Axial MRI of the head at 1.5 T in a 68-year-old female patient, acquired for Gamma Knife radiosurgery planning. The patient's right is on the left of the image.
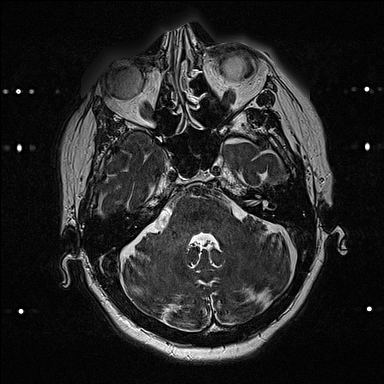
T2-weighted 3D turbo spin-echo, slice 26 of 40 (counted upward, 1.5 mm apart).
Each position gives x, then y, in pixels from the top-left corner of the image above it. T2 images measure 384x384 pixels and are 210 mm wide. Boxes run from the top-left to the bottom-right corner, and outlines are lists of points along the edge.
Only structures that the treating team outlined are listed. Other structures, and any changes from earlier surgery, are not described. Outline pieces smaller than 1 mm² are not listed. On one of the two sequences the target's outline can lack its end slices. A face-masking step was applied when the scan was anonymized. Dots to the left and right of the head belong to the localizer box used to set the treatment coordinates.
Vestibular schwannoma (acoustic neuroma) on the right, outline (167,209), (170,213), (169,220), (164,226), (160,226), (158,224), (156,218), (163,209). On this slice it is 10 mm along its longest axis and 7.1 mm across.
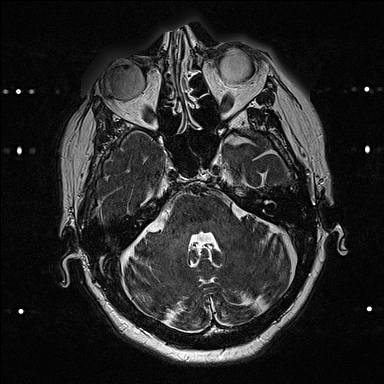
Next slice up, T2-weighted 3D turbo spin-echo (27 of 40).
Tumor: box (x1=161 y1=210 x2=168 y2=220). On this slice it is 5.3 mm along its longest axis and 3.7 mm across.
These levels pass through the upper part of the tumor, which is 12 mm tall in all.